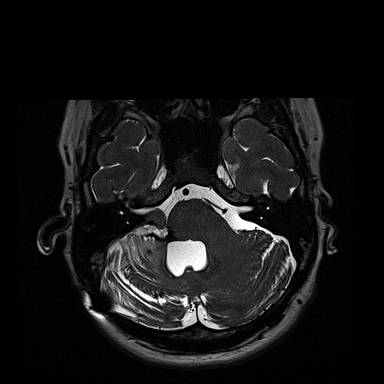
Routine clinical MRI of the inner ear region (axial, 3 T), woman; right side of the patient on the left.
High-resolution T2-weighted (SPACE) image, slice 35/60 from the bottom; slice spacing 0.5 mm.
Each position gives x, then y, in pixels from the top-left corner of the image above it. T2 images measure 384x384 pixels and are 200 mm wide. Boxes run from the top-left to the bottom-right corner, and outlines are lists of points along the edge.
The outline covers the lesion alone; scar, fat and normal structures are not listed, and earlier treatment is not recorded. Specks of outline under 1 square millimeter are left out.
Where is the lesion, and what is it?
On the patient's right side there is a vestibular schwannoma (acoustic neuroma): outline [150,210], [148,212], [148,216], [146,217], [146,220], [148,222], [151,222], [152,224], [154,224], [158,229], [163,229], [166,225], [166,215], [163,213], [163,211], [161,209]. Longest in-plane diameter 12 mm, perpendicular width 10 mm. Compared with the bright fluid it appears gray.
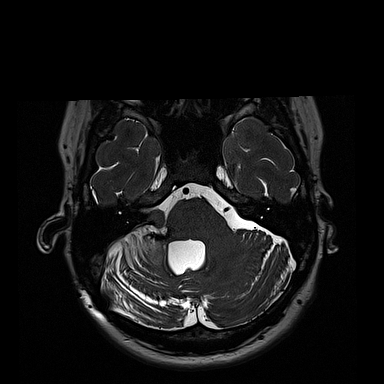
Slice 37 of 60.
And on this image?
Schwannoma, outline [153,210], [152,212], [150,212], [148,214], [147,222], [150,225], [153,225], [154,227], [157,227], [157,228], [163,227], [164,222], [165,222], [165,215], [164,215], [163,210], [160,210], [160,209]. Longest in-plane diameter 10 mm, perpendicular width 10 mm. Compared with the bright fluid it appears gray.
These levels pass through the upper part of a right vestibular schwannoma (acoustic neuroma) that spans 20 mm from bottom to top.